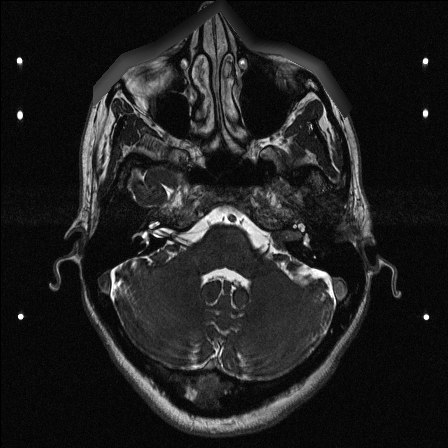
Stereotactic planning MRI (1.5 T), axial, 50-year-old woman. Standard radiological display.
High-resolution T2-weighted (CISS), slice 31 of 80 (counted upward, 1.5 mm apart).
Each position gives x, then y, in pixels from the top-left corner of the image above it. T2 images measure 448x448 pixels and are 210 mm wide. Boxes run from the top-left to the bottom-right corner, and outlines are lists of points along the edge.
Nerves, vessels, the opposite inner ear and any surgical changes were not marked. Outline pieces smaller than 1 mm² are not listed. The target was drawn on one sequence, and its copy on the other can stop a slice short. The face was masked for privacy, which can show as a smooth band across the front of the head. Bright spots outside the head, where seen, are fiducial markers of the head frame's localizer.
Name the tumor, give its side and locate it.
There is a left-sided vestibular schwannoma, box [276, 232, 299, 246]. On this slice it is 11 mm along its longest axis and 6.9 mm across. Compared with the bright fluid it appears gray.
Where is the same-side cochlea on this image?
Cochlea on the left, 2 parts, box [298, 223, 305, 232]; box [293, 224, 297, 228].
This level passes through the lower part of a left vestibular schwannoma that spans 7.5 mm from bottom to top.
The shortest distance from the tumor to the cochlea, over all slices, is 1.3 mm.